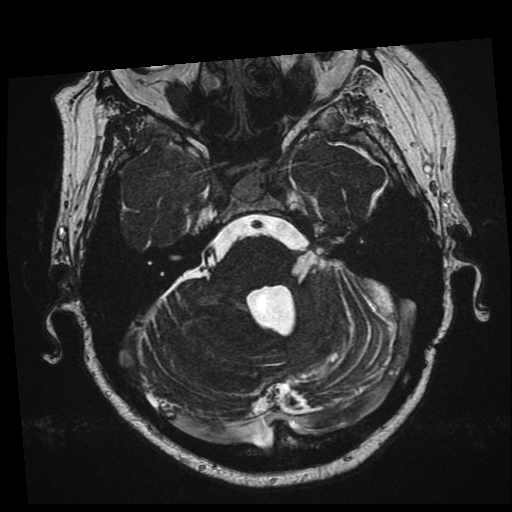
Routine MRI of the internal auditory meatuses and cerebellopontine angles, axial plane, 1.5 T, female patient. The patient's left is on the viewer's right.
Slice 46 of 72, high-resolution T2-weighted (FIESTA) (0.5 mm spacing, numbered from below).
Findings:
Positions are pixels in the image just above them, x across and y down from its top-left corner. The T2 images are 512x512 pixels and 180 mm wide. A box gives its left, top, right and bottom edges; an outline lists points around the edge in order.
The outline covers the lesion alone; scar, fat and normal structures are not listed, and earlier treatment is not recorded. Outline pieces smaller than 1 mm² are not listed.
There is a left-sided vestibular schwannoma (acoustic neuroma), outline [338,245], [329,238], [325,238], [321,242], [309,244], [307,246], [307,252], [297,259], [295,266], [291,269], [292,275], [299,281], [299,284], [302,284], [305,276], [317,265], [319,258], [325,255], [326,252], [336,249]. Longest in-plane diameter 19 mm, perpendicular width 8.1 mm.
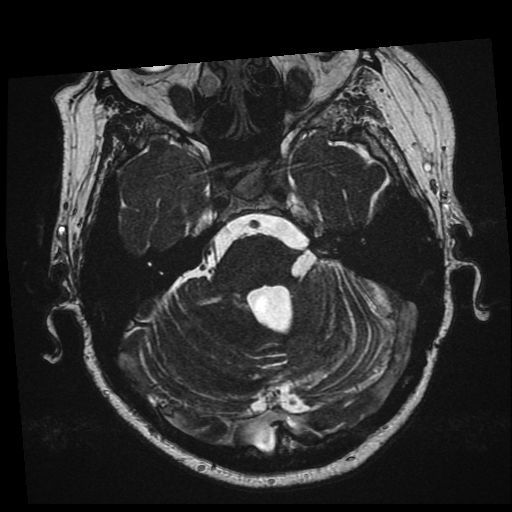
Slice 48 of 72.
Schwannoma, outline [311,251], [303,252], [300,256], [298,256], [295,259], [295,262], [292,264], [292,274], [295,279], [303,278], [315,266], [315,263], [316,263], [318,257]. Longest in-plane diameter 11 mm, perpendicular width 7.3 mm.
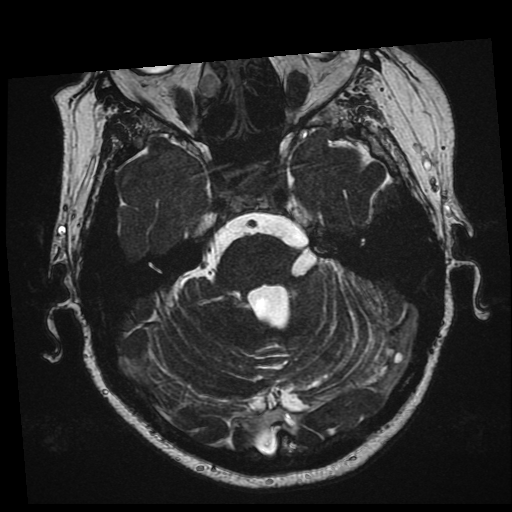
Slice 50 of 72.
Schwannoma, outline [319,257], [317,255], [313,254], [308,249], [308,247], [302,249], [295,256], [295,259], [291,263], [290,275], [291,276], [304,276], [319,261]. Longest in-plane diameter 12 mm, perpendicular width 8.4 mm.
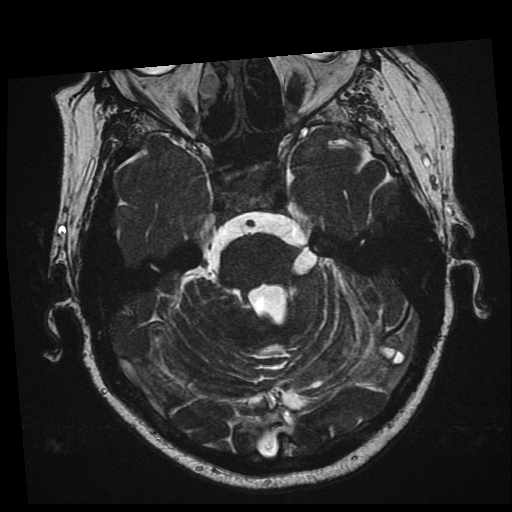
Slice 52 of 72.
Schwannoma, outline [309,247], [304,247], [303,251], [297,256], [293,267], [293,274], [298,276], [303,274], [308,274], [317,264], [318,256], [316,254], [313,254]. Longest in-plane diameter 11 mm, perpendicular width 7.4 mm.
Summary:
These levels pass through the middle part of a left vestibular schwannoma (acoustic neuroma) that spans 18 mm from bottom to top.